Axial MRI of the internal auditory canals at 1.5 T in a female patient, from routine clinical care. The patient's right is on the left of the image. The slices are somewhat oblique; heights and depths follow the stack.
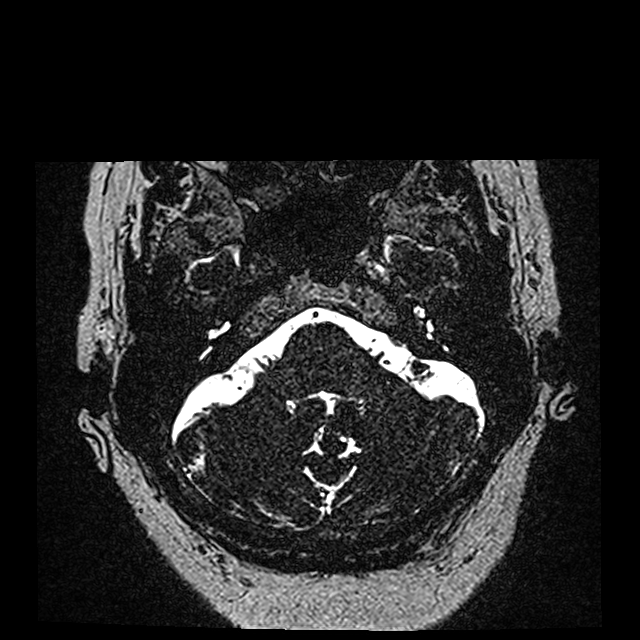
Heavily T2-weighted image, slice 27/72 from the bottom; slice spacing 0.6 mm.
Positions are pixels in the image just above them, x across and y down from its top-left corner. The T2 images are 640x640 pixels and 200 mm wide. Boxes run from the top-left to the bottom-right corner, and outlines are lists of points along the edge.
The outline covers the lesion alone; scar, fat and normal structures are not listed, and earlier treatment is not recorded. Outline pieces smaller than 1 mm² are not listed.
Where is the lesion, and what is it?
Vestibular schwannoma (acoustic neuroma) on the left, outline [416, 320], [411, 320], [407, 325], [405, 325], [401, 330], [399, 330], [395, 334], [394, 337], [392, 337], [393, 344], [403, 344], [403, 342], [409, 337], [409, 335], [412, 332], [414, 332], [414, 330], [416, 329]. It measures 10 x 3.9 mm on this slice (longest diameter and the width at right angles to it). This is the lowest slice with a tumor outline.
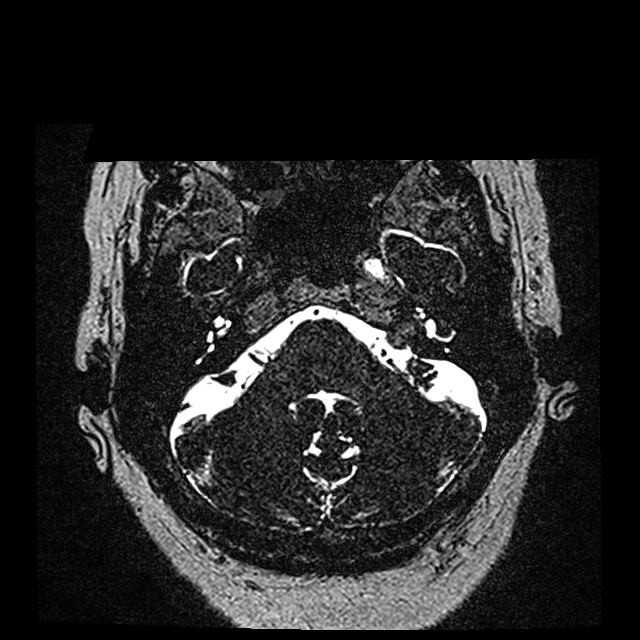
1.2 mm higher: slice 29/72.
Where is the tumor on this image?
The tumor on this image: outline [418, 319], [416, 317], [409, 317], [394, 324], [388, 330], [388, 334], [386, 338], [386, 342], [388, 343], [388, 345], [395, 348], [403, 348], [405, 345], [410, 343], [414, 339], [417, 330], [419, 328]. It measures 12 x 7.7 mm on this slice (longest diameter and the width at right angles to it). Compared with the bright fluid it appears gray.
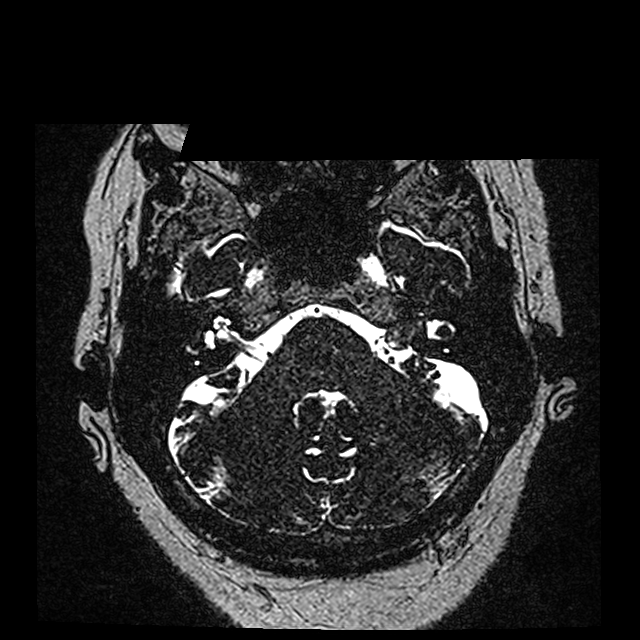
1.2 mm higher: slice 31/72.
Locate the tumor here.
The tumor on this image: outline [415, 319], [409, 319], [397, 324], [395, 327], [389, 330], [385, 330], [385, 344], [387, 344], [388, 347], [393, 351], [400, 351], [407, 347], [408, 344], [412, 341], [418, 329], [418, 323]. It measures 12 x 8.3 mm on this slice (longest diameter and the width at right angles to it). Its signal is lower than that of CSF on this sequence.
These levels pass through the lower part of the tumor, which is 7.2 mm tall in all.